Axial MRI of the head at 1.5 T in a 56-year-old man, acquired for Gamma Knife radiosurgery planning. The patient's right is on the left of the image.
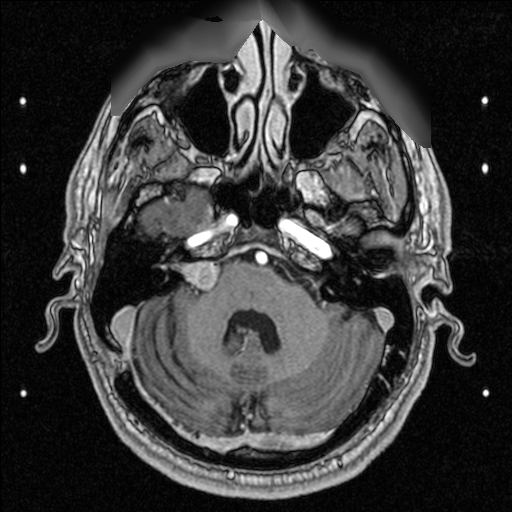
Slice 32 of 120, contrast-enhanced T1-weighted MPRAGE (1.5 mm spacing, numbered from below).
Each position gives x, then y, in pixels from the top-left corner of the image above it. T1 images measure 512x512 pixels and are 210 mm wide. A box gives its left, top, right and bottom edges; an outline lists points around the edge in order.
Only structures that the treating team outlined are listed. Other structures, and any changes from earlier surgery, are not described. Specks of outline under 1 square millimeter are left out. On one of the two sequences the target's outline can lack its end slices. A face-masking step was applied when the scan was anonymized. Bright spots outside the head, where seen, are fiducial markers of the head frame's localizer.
Right vestibular schwannoma: box left=180, top=261, right=220, bottom=291. It measures 16 x 12 mm on this slice (longest diameter and the width at right angles to it). Enhancement is strong and mostly uniform.
The right cochlea: box left=161, top=264, right=166, bottom=269.
This level passes through the middle part of a right vestibular schwannoma that spans 14 mm from bottom to top.
The shortest distance from the tumor to the cochlea, over all slices, is 4.9 mm.